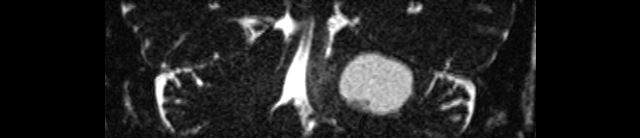
Routine MRI of the internal auditory meatuses and cerebellopontine angles, coronal plane, 1.5 T, male patient. The patient's left is on the viewer's right. These are multiplanar reformats.
Heavily T2-weighted, slice 80 of 100 (counted from the front, 0.4 mm apart).
FINDINGS:
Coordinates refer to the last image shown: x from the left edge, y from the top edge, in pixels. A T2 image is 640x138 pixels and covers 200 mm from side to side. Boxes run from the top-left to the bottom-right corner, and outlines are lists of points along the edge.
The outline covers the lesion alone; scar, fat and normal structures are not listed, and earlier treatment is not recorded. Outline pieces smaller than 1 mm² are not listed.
Vestibular schwannoma on the left, box x1=336, y1=50, x2=417, y2=116. It measures 26 x 20 mm on this slice (longest diameter and the width at right angles to it). Compared with the bright fluid it appears gray.
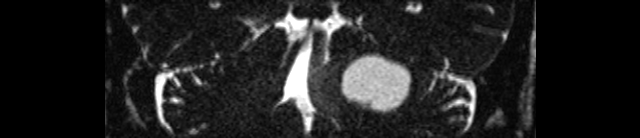
1.2 mm further back: slice 83/100.
Schwannoma, box x1=337, y1=52, x2=414, y2=114. It measures 24 x 20 mm on this slice (longest diameter and the width at right angles to it).
Impression:
These levels pass through the back part of a left vestibular schwannoma that spans 34 mm from front to back.